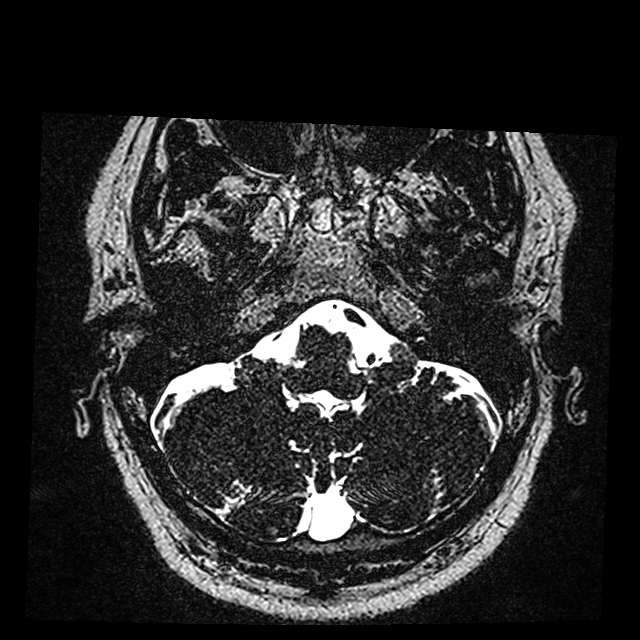
Routine MRI of the internal auditory meatuses and cerebellopontine angles, axial plane, 1.5 T, man. The patient's left is on the viewer's right.
Heavily T2-weighted image, slice 26/72 from the bottom; slice spacing 0.6 mm.
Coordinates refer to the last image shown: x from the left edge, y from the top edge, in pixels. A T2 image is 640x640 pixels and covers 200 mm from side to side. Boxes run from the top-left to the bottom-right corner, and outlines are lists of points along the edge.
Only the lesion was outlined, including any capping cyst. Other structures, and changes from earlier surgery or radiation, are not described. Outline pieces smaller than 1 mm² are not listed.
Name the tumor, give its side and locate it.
Acoustic neuroma (vestibular schwannoma) on the left, outline (x=391, y=346), (x=391, y=357), (x=392, y=357), (x=394, y=363), (x=397, y=363), (x=399, y=365), (x=412, y=365), (x=412, y=364), (x=417, y=363), (x=416, y=355), (x=413, y=352), (x=411, y=352), (x=408, y=349), (x=408, y=347), (x=404, y=347), (x=399, y=344), (x=393, y=344). On this slice it is 9.7 mm along its longest axis and 6.5 mm across. It is darker than the cerebrospinal fluid.
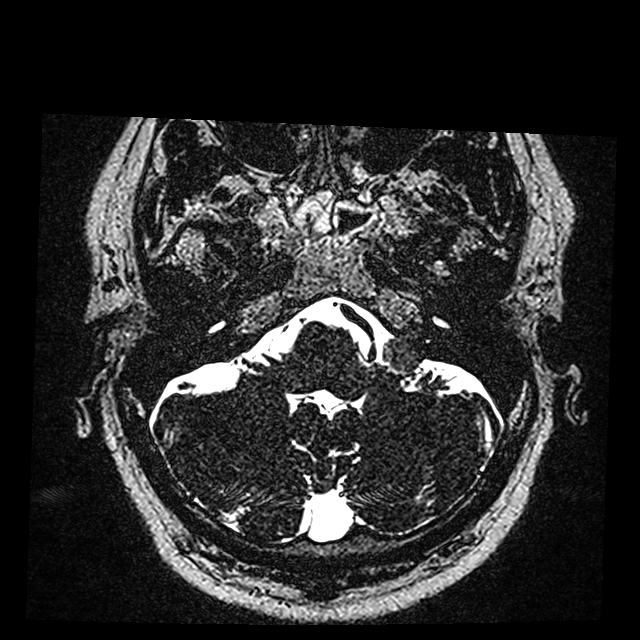
Slice 28 of 72.
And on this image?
Tumor: outline (x=427, y=336), (x=422, y=333), (x=409, y=333), (x=387, y=342), (x=383, y=347), (x=384, y=362), (x=399, y=372), (x=409, y=372), (x=418, y=367), (x=426, y=358), (x=429, y=351), (x=430, y=340). On this slice it is 16 mm along its longest axis and 12 mm across. It is darker than the cerebrospinal fluid.
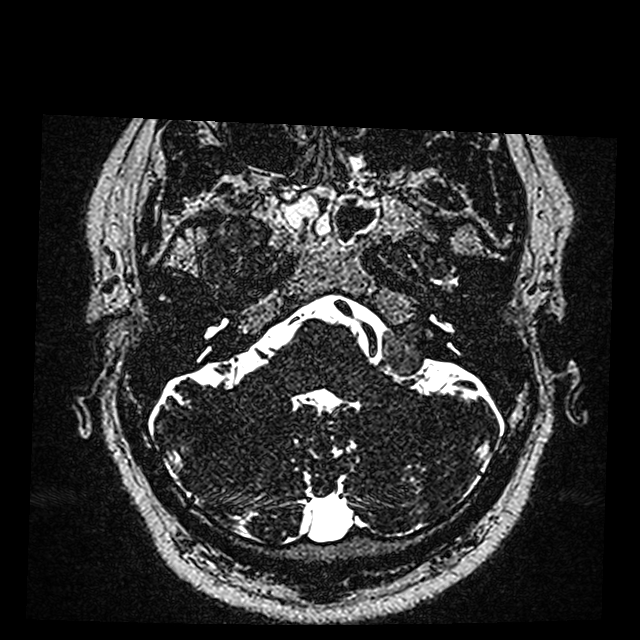
Slice 30 of 72.
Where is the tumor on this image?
Tumor: outline (x=417, y=324), (x=409, y=324), (x=404, y=328), (x=388, y=330), (x=382, y=341), (x=382, y=358), (x=384, y=363), (x=394, y=373), (x=403, y=377), (x=413, y=376), (x=418, y=372), (x=423, y=363), (x=424, y=353), (x=429, y=342), (x=426, y=328). On this slice it is 17 mm along its longest axis and 16 mm across. It is darker than the cerebrospinal fluid.
These levels pass through the lower part of a left acoustic neuroma (vestibular schwannoma) that spans 19 mm from bottom to top.